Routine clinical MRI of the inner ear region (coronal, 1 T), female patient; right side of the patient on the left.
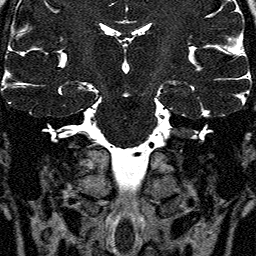
T2-weighted, slice 20 of 34 (counted from the front, 0.7 mm apart).
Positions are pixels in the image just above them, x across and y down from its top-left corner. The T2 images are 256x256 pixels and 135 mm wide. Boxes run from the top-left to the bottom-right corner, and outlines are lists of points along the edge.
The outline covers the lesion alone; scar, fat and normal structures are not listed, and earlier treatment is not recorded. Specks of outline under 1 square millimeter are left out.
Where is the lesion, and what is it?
There is a left-sided vestibular schwannoma (acoustic neuroma), box {"left": 170, "top": 128, "right": 195, "bottom": 139}. On this slice it is 13 mm along its longest axis and 5.8 mm across. Its signal is lower than that of CSF on this sequence.
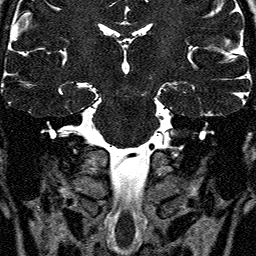
1.4 mm further back: slice 22/34.
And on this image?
The tumor on this image: box {"left": 169, "top": 128, "right": 194, "bottom": 139}. On this slice it is 13 mm along its longest axis and 6.7 mm across.
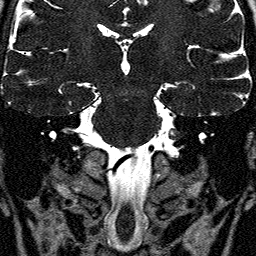
1.4 mm further back: slice 24/34.
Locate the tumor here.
The tumor on this image: box {"left": 169, "top": 129, "right": 190, "bottom": 140}. On this slice it is 11 mm along its longest axis and 6.8 mm across.
These levels pass through the middle part of the tumor, which measures 9.8 mm from front to back in all.